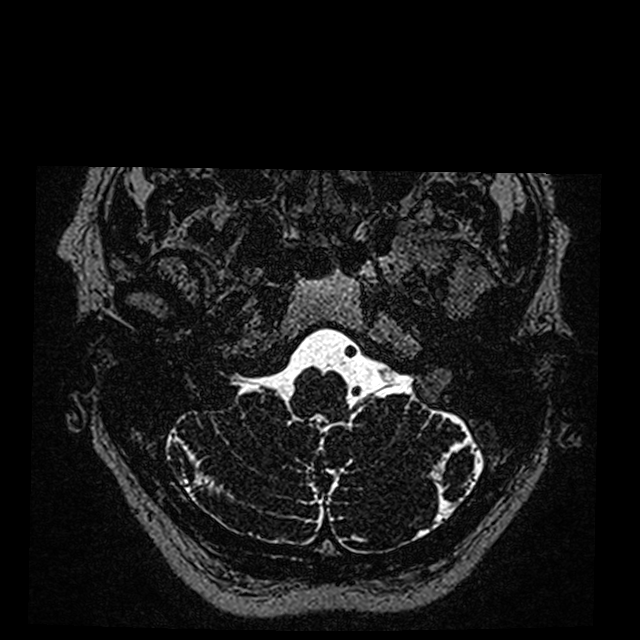
Routine clinical MRI of the inner ear region (axial, 1.5 T), male patient; right side of the patient on the left. The plane is angled, so extents across slices are measured along the stack.
T2-weighted 3D SPACE, slice 21 of 72 (counted upward, 0.6 mm apart).
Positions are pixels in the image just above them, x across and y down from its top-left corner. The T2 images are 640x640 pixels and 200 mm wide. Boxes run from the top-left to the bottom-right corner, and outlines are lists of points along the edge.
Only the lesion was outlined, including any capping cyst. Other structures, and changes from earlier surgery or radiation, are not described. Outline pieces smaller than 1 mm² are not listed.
Left vestibular schwannoma (acoustic neuroma): box [382, 370, 396, 380]. Longest in-plane diameter 5.3 mm, perpendicular width 3.8 mm.
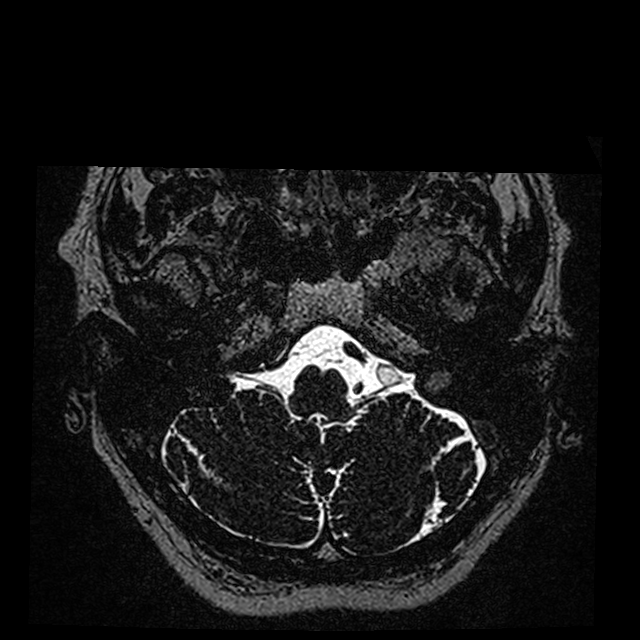
1.2 mm higher: slice 23/72.
Schwannoma, outline (377, 366), (377, 380), (378, 380), (378, 383), (381, 385), (381, 387), (397, 387), (401, 384), (401, 374), (399, 372), (395, 371), (395, 369), (393, 369), (389, 364), (380, 364). Longest in-plane diameter 9.3 mm, perpendicular width 7.2 mm.
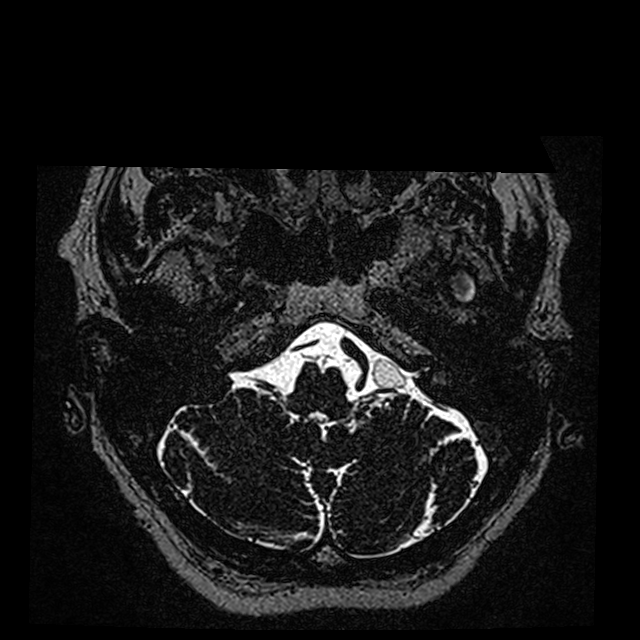
1.2 mm higher: slice 25/72.
Schwannoma, outline (374, 362), (373, 377), (375, 380), (375, 386), (379, 387), (381, 390), (393, 390), (396, 387), (406, 386), (406, 377), (404, 377), (402, 375), (402, 372), (395, 366), (393, 366), (389, 361). Longest in-plane diameter 12 mm, perpendicular width 8.8 mm.
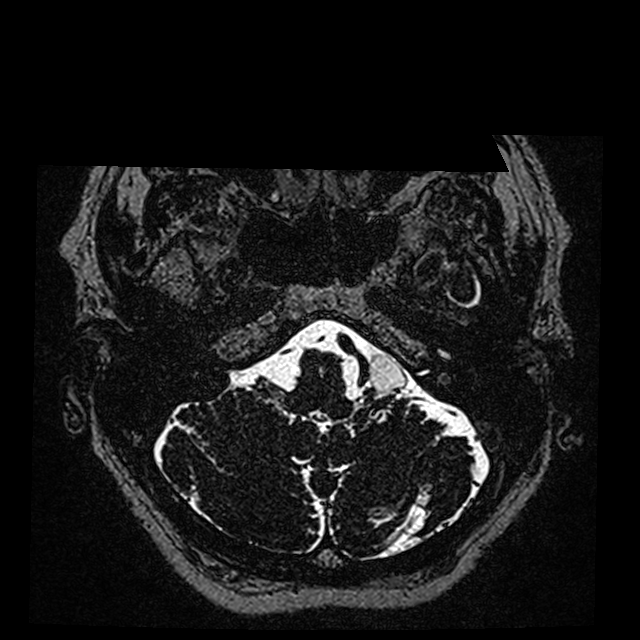
1.2 mm higher: slice 27/72.
Schwannoma, outline (369, 355), (369, 380), (375, 394), (388, 394), (394, 389), (403, 389), (408, 387), (408, 376), (403, 372), (397, 360), (383, 353), (371, 353). Longest in-plane diameter 16 mm, perpendicular width 12 mm.
These levels pass through the lower part of a left vestibular schwannoma (acoustic neuroma) that spans 20 mm from bottom to top.